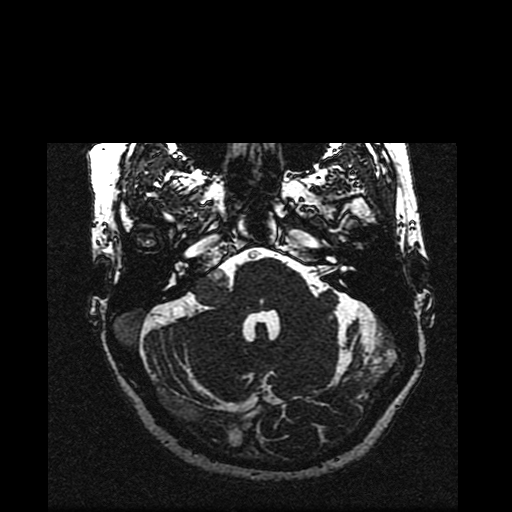
Routine MRI of the internal auditory meatuses and cerebellopontine angles, axial plane, 1.5 T, female patient. The patient's left is on the viewer's right. The slices are somewhat oblique; heights and depths follow the stack.
High-resolution T2-weighted (FIESTA) image, slice 58/116 from the bottom; slice spacing 0.4 mm.
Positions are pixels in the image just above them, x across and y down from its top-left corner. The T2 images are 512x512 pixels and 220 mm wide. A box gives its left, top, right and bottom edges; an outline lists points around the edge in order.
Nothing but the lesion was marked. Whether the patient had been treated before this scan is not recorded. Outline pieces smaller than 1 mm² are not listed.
There is a right-sided acoustic neuroma (vestibular schwannoma), outline [221, 269], [213, 269], [206, 276], [200, 277], [191, 286], [191, 290], [196, 293], [196, 298], [204, 306], [218, 306], [225, 303], [229, 299], [230, 276]. Longest in-plane diameter 18 mm, perpendicular width 16 mm. Its signal is lower than that of CSF on this sequence.
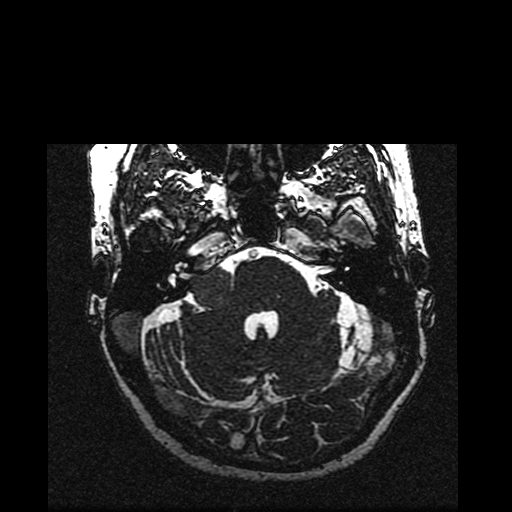
1.2 mm higher: slice 61/116.
Schwannoma, outline [221, 266], [216, 266], [212, 272], [207, 274], [196, 274], [190, 279], [190, 289], [195, 295], [196, 301], [200, 305], [214, 308], [227, 301], [227, 295], [230, 292], [231, 274]. Longest in-plane diameter 19 mm, perpendicular width 18 mm.
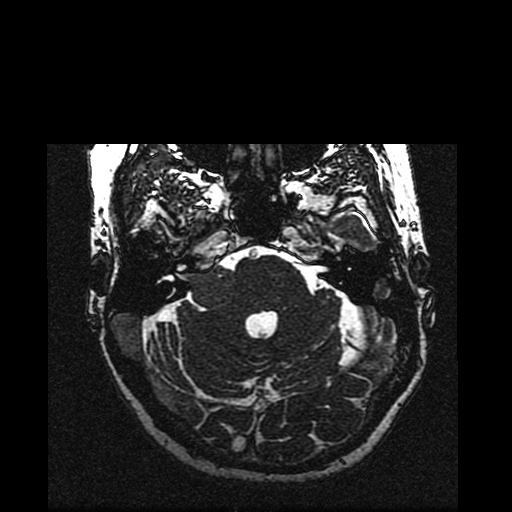
1.2 mm higher: slice 64/116.
Schwannoma, outline [232, 270], [217, 266], [215, 269], [211, 270], [211, 272], [204, 275], [187, 277], [186, 279], [192, 284], [194, 300], [205, 307], [212, 307], [225, 301], [236, 287]. Longest in-plane diameter 22 mm, perpendicular width 18 mm.
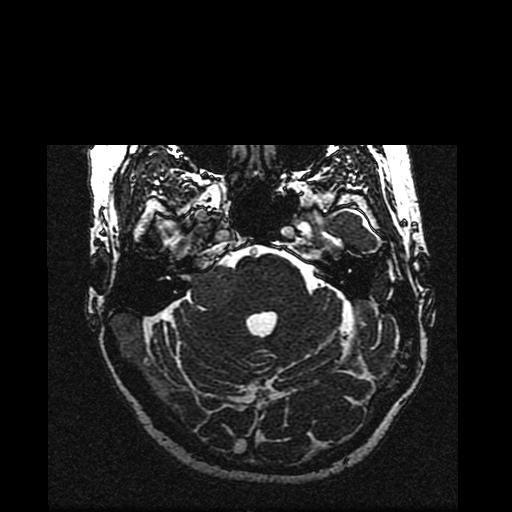
1.2 mm higher: slice 67/116.
Schwannoma, outline [232, 268], [224, 267], [222, 264], [216, 264], [207, 273], [190, 274], [194, 300], [205, 308], [220, 307], [229, 302], [234, 291], [237, 289], [238, 276]. Longest in-plane diameter 22 mm, perpendicular width 19 mm. Its signal is lower than that of CSF on this sequence.
These levels pass through the lower part of a right acoustic neuroma (vestibular schwannoma) that spans 22 mm from bottom to top.